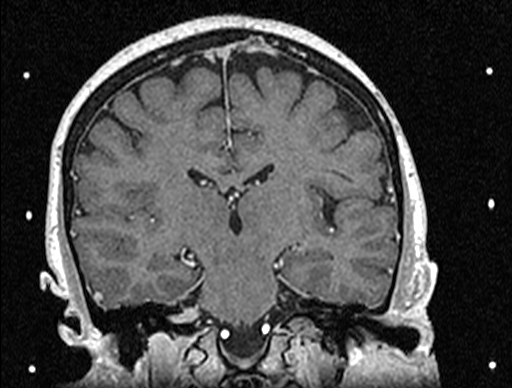
Coronal reformats of a 1.5 T MRI of the head in a 65-year-old woman, acquired in the axial plane for Gamma Knife radiosurgery planning. The head is up and the patient's right is on the left of the image.
Coronal view, contrast-enhanced T1-weighted 3D gradient-echo.
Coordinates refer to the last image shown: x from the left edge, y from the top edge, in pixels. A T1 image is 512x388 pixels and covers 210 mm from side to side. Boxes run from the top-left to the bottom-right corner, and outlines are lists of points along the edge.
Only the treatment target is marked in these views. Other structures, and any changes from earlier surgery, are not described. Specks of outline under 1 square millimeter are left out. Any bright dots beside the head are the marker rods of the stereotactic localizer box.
Vestibular schwannoma on the right, box {"left": 170, "top": 307, "right": 198, "bottom": 324}. It measures 11 mm from side to side and 7 mm from top to bottom in this plane. The lesion enhances fairly homogeneously.
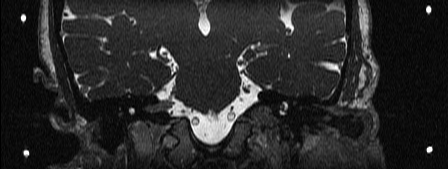
Heavily T2-weighted 3D CISS, same coronal plane.
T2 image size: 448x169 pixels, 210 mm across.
Schwannoma, box {"left": 147, "top": 98, "right": 172, "bottom": 113}. It measures 12 mm from side to side and 7 mm from top to bottom in this plane. It is darker than the cerebrospinal fluid.
Overall extent on T1: 15 mm transverse, 9.7 mm anteroposterior, 8 mm craniocaudal. Volume 0.34 cm³.